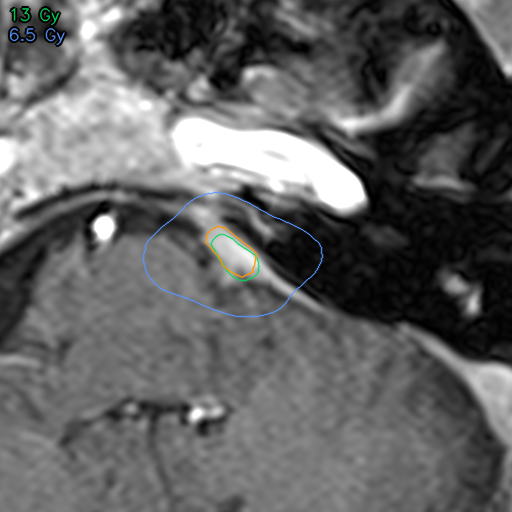
Close-up axial MR images (70 mm field) with the lines of a single-session Gamma Knife plan; 51-year-old male patient, patient's left on the viewer's right.
Post-gadolinium T1-weighted, lower part of the target.
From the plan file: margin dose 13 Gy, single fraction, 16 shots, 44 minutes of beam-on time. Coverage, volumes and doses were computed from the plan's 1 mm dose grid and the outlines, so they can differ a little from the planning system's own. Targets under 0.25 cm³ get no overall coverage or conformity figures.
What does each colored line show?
The orange line is the outline of the target, a left vestibular schwannoma. The green line is the prescription isodose, 13 Gy, and the blue line is half of it, 6.5 Gy. The prescription line covers about 77% of the target on this slice.
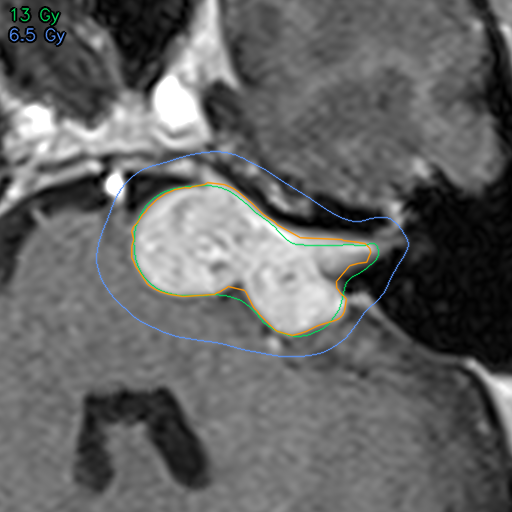
Post-gadolinium T1-weighted, largest cross-section of the target.
The prescription line covers about 95% of the target on this slice.
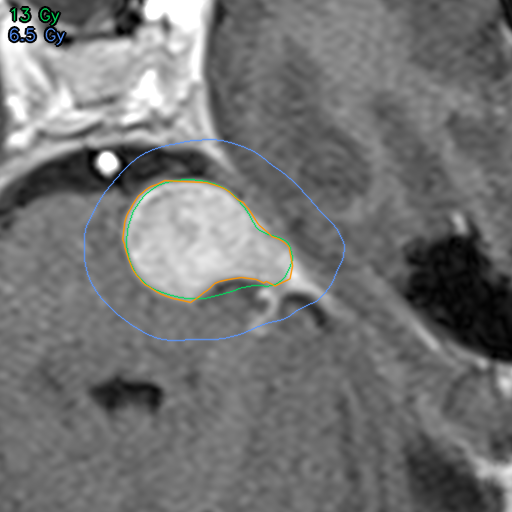
Post-gadolinium T1-weighted, upper part of the target.
The prescription line covers about 96% of the target on this slice.
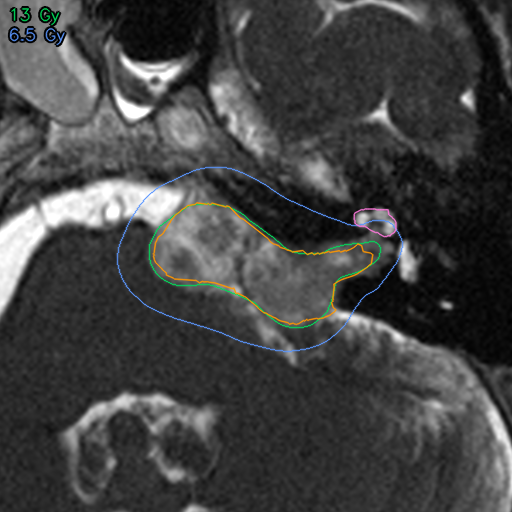
Cochlear level, CISS.
The pink line outlines the left cochlea. Here practically all of the target lies within the prescription isodose. The 6.5 Gy line crosses the cochlea on this slice.
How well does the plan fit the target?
The 13 Gy line is the 51% isodose (maximum about 25 Gy). It encloses 5.3 cm³ and covers about 95% of the 5.2 cm³ target, with selectivity near 0.93, a Paddick index near 0.89 and a gradient index near 2.8.
Over all its slices, the cochlea receives a mean dose of about 6 Gy and a maximum of about 10.5 Gy.